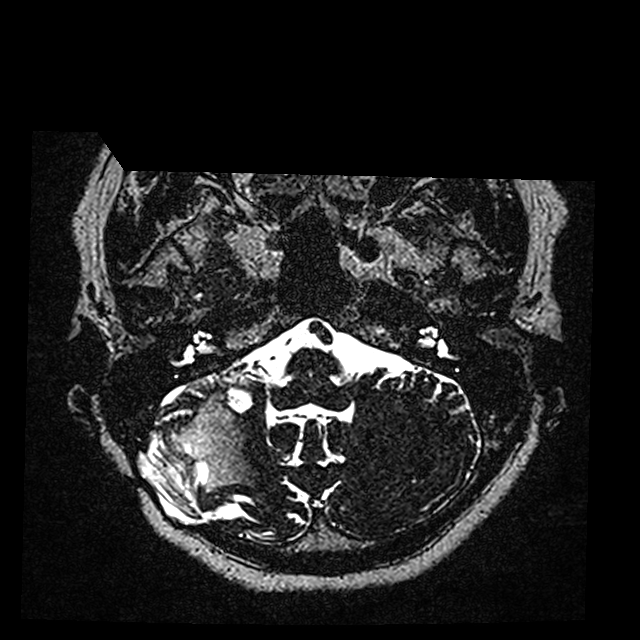
Axial 1.5 T MRI through the temporal bones and posterior fossa of a woman; standard radiological display.
Slice 37 of 72, T2-weighted 3D SPACE (0.6 mm spacing, numbered from below).
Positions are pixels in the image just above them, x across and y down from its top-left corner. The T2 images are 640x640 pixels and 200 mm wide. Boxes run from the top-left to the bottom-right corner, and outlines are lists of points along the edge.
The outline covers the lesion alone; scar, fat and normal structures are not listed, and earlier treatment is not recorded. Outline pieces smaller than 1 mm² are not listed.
Vestibular schwannoma on the right, box [215, 349, 223, 356]. On this slice it is 3.3 mm along its longest axis and 1.6 mm across. This slice clips the lower edge of the tumor.
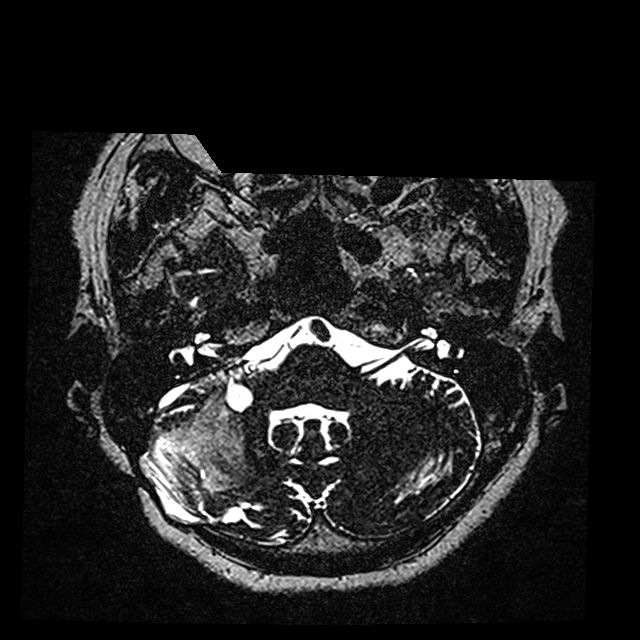
1.2 mm higher: slice 39/72.
Tumor: outline (252, 343), (249, 342), (249, 343), (247, 343), (243, 346), (240, 346), (240, 347), (237, 347), (235, 345), (229, 345), (224, 348), (217, 348), (216, 352), (220, 356), (241, 356), (243, 353), (245, 353), (246, 351), (248, 351), (251, 348). On this slice it is 12 mm along its longest axis and 4.2 mm across.
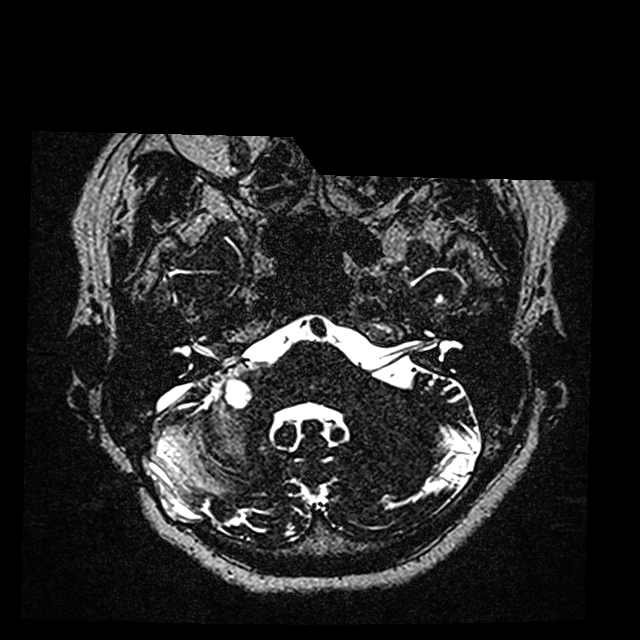
1.2 mm higher: slice 41/72.
Tumor: outline (208, 346), (208, 348), (211, 350), (212, 354), (218, 356), (221, 360), (224, 360), (228, 357), (237, 356), (237, 355), (242, 354), (242, 351), (236, 347), (226, 348), (223, 345). On this slice it is 11 mm along its longest axis and 5 mm across.
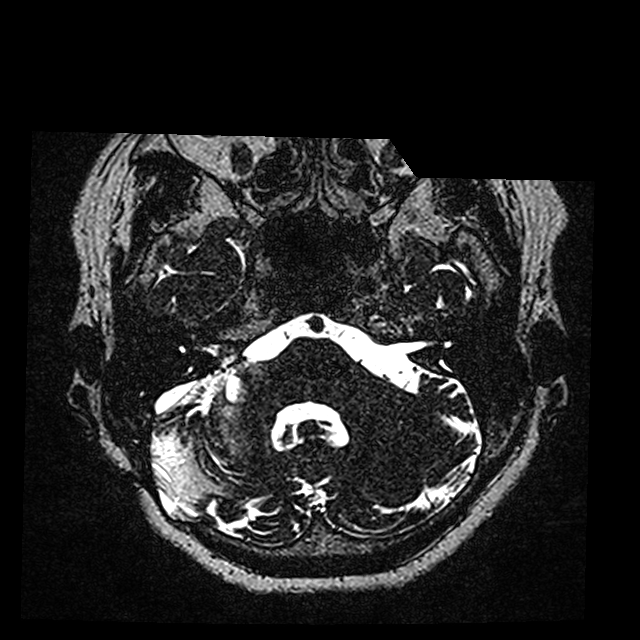
1.2 mm higher: slice 43/72.
Tumor: 2 parts, box [218, 345, 240, 357]; box [235, 356, 244, 366].
Right vestibular schwannoma, 12 x 4.2 mm at its widest on T2, 10 mm craniocaudally; volume 0.19 cm³.